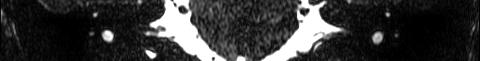
Coronal 3 T MRI through the temporal bones and posterior fossa of a female patient; standard radiological display.
Thin-slice T2-weighted, slice 42 of 75 (counted from the front, 0.3 mm apart).
Findings:
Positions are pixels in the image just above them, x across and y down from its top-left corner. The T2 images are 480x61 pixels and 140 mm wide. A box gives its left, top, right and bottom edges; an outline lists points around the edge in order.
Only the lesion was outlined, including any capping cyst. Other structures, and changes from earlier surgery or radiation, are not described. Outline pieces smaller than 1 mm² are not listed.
Right vestibular schwannoma: box left=132, top=22, right=151, bottom=36. It measures 6 x 5.1 mm on this slice (longest diameter and the width at right angles to it).
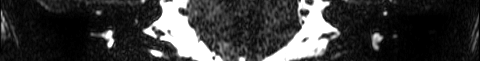
Slice 46 of 75.
The tumor on this image: box left=138, top=29, right=144, bottom=36. It measures 2.5 x 1.9 mm on this slice (longest diameter and the width at right angles to it).
Impression:
These levels pass through the back part of a right vestibular schwannoma that spans 7.6 mm from front to back.